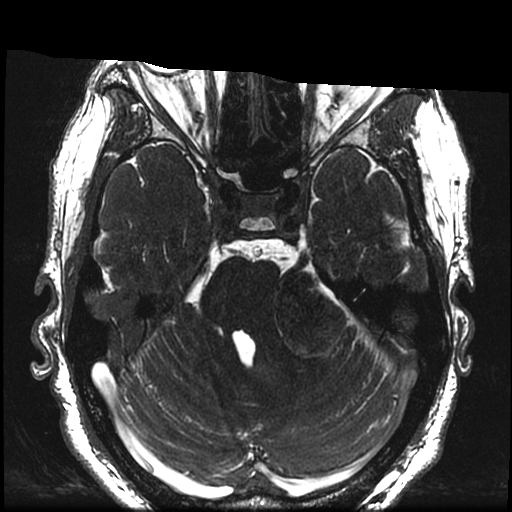
Axial 3 T MRI through the temporal bones and posterior fossa of a male patient; standard radiological display.
Slice 54 of 72, high-resolution T2-weighted (FIESTA) (0.5 mm spacing, numbered from below).
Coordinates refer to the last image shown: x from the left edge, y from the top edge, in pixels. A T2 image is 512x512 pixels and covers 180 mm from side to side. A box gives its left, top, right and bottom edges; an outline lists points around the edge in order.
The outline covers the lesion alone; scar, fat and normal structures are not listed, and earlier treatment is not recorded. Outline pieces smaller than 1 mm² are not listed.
Left vestibular schwannoma (acoustic neuroma): box {"left": 275, "top": 270, "right": 346, "bottom": 357}. On this slice it is 32 mm along its longest axis and 25 mm across. Its signal is lower than that of CSF on this sequence.
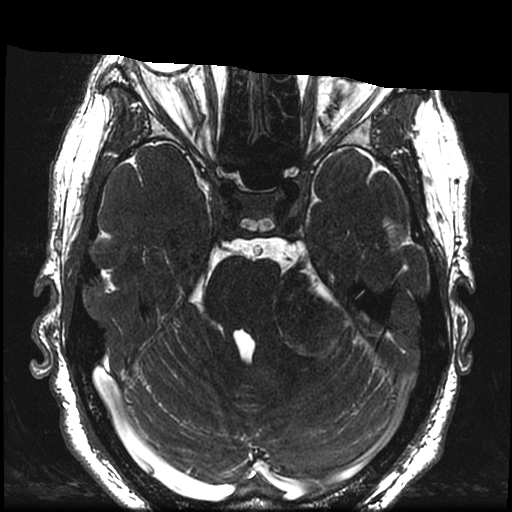
1 mm higher: slice 56/72.
Schwannoma, box {"left": 275, "top": 270, "right": 345, "bottom": 356}. On this slice it is 32 mm along its longest axis and 24 mm across. It is darker than the cerebrospinal fluid.
These levels pass through the upper part of a left vestibular schwannoma (acoustic neuroma) that spans 28 mm from bottom to top.